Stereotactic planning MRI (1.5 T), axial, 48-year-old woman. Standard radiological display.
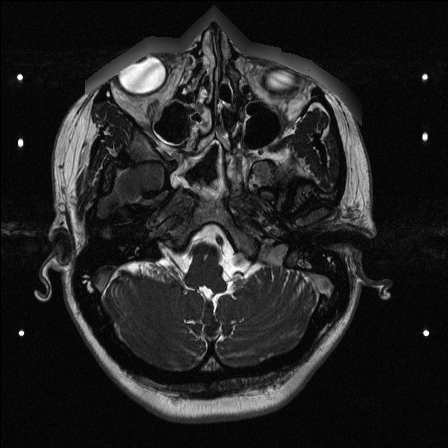
Slice 33 of 80, CISS (1.5 mm spacing, numbered from below).
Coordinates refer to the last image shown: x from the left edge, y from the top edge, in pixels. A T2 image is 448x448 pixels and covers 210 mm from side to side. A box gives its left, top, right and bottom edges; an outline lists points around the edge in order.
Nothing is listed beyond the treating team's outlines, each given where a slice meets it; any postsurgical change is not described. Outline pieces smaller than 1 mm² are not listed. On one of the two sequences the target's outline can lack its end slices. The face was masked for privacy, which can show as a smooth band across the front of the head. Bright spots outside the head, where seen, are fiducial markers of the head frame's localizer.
On the patient's left side there is an acoustic neuroma (vestibular schwannoma): box {"left": 234, "top": 254, "right": 245, "bottom": 266}. On this slice it is 6 mm along its longest axis and 5 mm across.
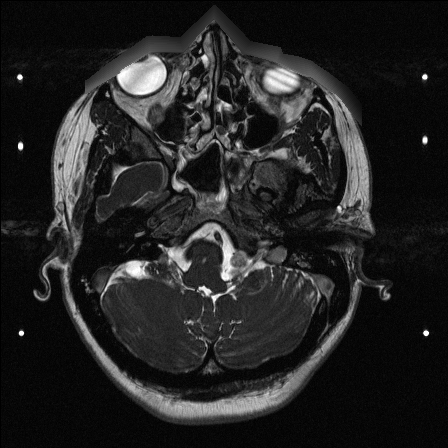
Next slice up, CISS (34 of 80).
Tumor: box {"left": 231, "top": 250, "right": 248, "bottom": 273}. On this slice it is 10 mm along its longest axis and 7.9 mm across. Compared with the bright fluid it appears gray.
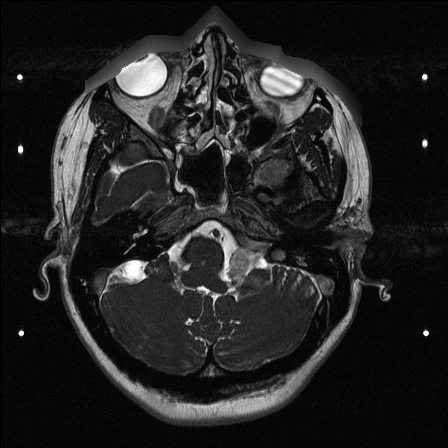
Next slice up, CISS (35 of 80).
Tumor: box {"left": 229, "top": 249, "right": 253, "bottom": 284}. On this slice it is 17 mm along its longest axis and 12 mm across. It is darker than the cerebrospinal fluid.
These levels pass through the lower part of a left acoustic neuroma (vestibular schwannoma) that spans 26 mm from bottom to top.